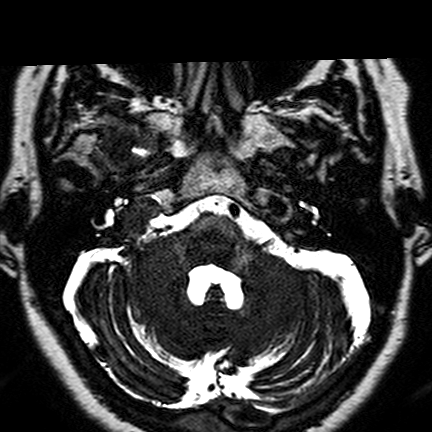
Routine MRI of the internal auditory meatuses and cerebellopontine angles, axial plane, 1.5 T, female patient. The patient's left is on the viewer's right.
T2-weighted 3D DRIVE image, slice 34/72 from the bottom; slice spacing 0.6 mm.
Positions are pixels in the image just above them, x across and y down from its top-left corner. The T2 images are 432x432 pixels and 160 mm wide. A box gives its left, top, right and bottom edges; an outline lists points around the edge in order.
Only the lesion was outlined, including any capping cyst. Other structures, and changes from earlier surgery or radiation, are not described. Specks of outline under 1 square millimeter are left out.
Vestibular schwannoma on the right, box {"x1": 118, "y1": 197, "x2": 161, "y2": 238}. It measures 17 x 12 mm on this slice (longest diameter and the width at right angles to it). Its signal is lower than that of CSF on this sequence.
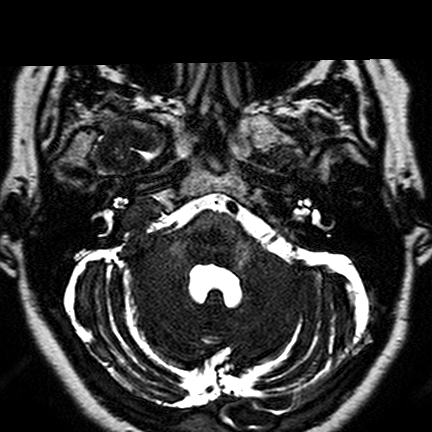
1.2 mm higher: slice 36/72.
Schwannoma, box {"x1": 119, "y1": 198, "x2": 163, "y2": 233}. It measures 18 x 11 mm on this slice (longest diameter and the width at right angles to it).
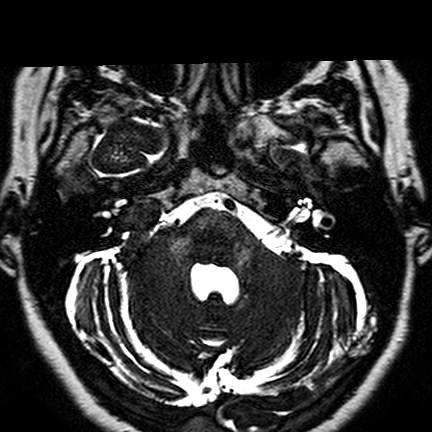
1.2 mm higher: slice 38/72.
Schwannoma, box {"x1": 117, "y1": 198, "x2": 161, "y2": 232}. It measures 17 x 12 mm on this slice (longest diameter and the width at right angles to it).
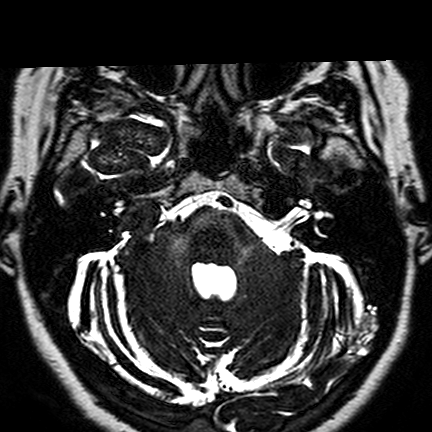
1.2 mm higher: slice 40/72.
Schwannoma, box {"x1": 118, "y1": 199, "x2": 161, "y2": 238}. It measures 18 x 13 mm on this slice (longest diameter and the width at right angles to it). Compared with the bright fluid it appears gray.
These levels pass through the middle part of the tumor, which is 15 mm tall in all.